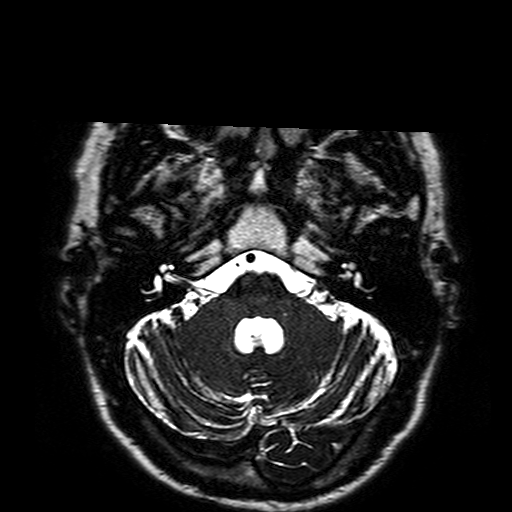
Routine clinical MRI of the inner ear region (axial, 1.5 T), male patient; right side of the patient on the left.
Heavily T2-weighted, slice 20 of 60 (counted upward, 0.7 mm apart).
FINDINGS:
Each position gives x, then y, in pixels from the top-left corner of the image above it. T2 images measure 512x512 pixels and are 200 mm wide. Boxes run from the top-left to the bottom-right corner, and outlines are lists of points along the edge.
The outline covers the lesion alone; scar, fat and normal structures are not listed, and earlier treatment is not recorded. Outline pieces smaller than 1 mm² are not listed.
Vestibular schwannoma on the left, box (x1=317 y1=276 x2=342 y2=290). On this slice it is 10 mm along its longest axis and 4.8 mm across. Compared with the bright fluid it appears gray. The tumor's outline begins on this slice and continues upward.
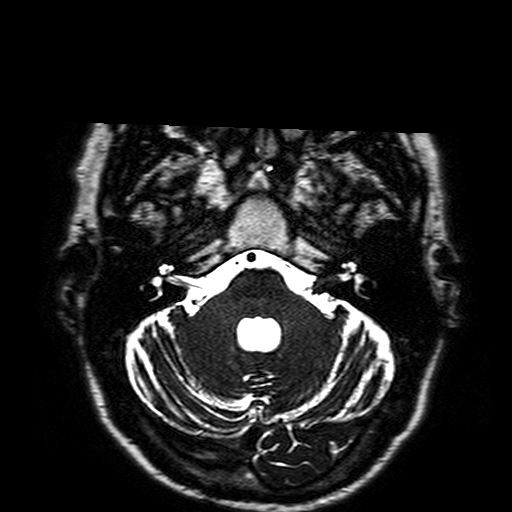
Slice 22 of 60.
Tumor: box (x1=313 y1=275 x2=339 y2=293). On this slice it is 12 mm along its longest axis and 5.9 mm across. Compared with the bright fluid it appears gray.
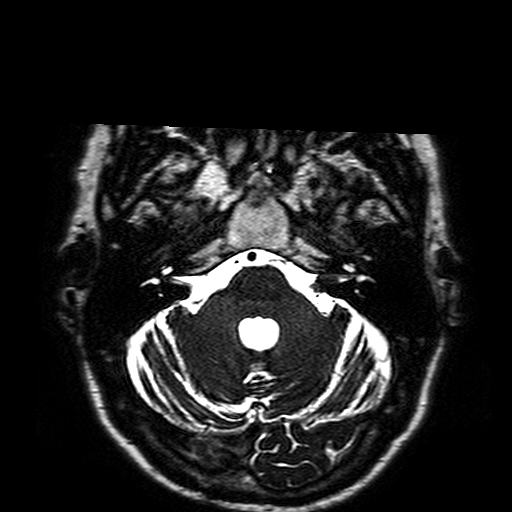
Slice 24 of 60.
Tumor: box (x1=314 y1=277 x2=337 y2=292). On this slice it is 9.5 mm along its longest axis and 5.5 mm across.
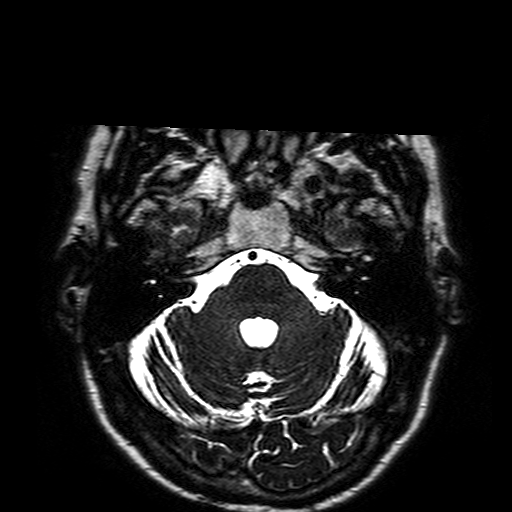
Slice 26 of 60.
Tumor: box (x1=317 y1=276 x2=339 y2=288). On this slice it is 8.8 mm along its longest axis and 4.9 mm across. It is darker than the cerebrospinal fluid.
IMPRESSION:
The tumor is at its widest on slice 22: 12 x 5.9 mm. Over all slices it is 5.6 mm tall, with a volume of 0.21 cm³.